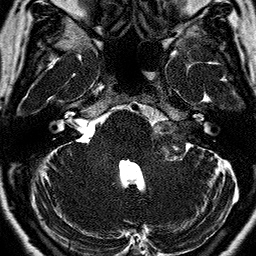
Axial 1.5 T MRI through the temporal bones and posterior fossa of a female patient; standard radiological display.
High-resolution T2-weighted (DRIVE) image, slice 18/40 from the bottom; slice spacing 0.7 mm.
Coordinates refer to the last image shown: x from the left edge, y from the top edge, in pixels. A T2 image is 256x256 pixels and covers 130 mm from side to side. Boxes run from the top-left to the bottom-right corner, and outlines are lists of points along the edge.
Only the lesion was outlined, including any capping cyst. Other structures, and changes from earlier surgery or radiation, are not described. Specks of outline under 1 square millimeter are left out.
Left vestibular schwannoma: outline (x=195, y=120), (x=181, y=120), (x=180, y=122), (x=163, y=120), (x=153, y=125), (x=150, y=131), (x=149, y=147), (x=154, y=158), (x=157, y=161), (x=174, y=163), (x=181, y=160), (x=185, y=153), (x=189, y=135), (x=199, y=129), (x=199, y=123). It measures 29 x 23 mm on this slice (longest diameter and the width at right angles to it). Compared with the bright fluid it appears gray.
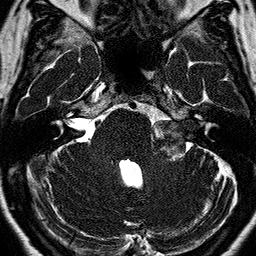
Slice 20 of 40, 1.4 mm higher.
Tumor: outline (x=199, y=121), (x=196, y=119), (x=188, y=119), (x=181, y=122), (x=159, y=120), (x=151, y=128), (x=149, y=136), (x=149, y=148), (x=151, y=153), (x=161, y=159), (x=180, y=162), (x=185, y=157), (x=187, y=133), (x=198, y=130), (x=200, y=128). It measures 29 x 24 mm on this slice (longest diameter and the width at right angles to it). Its signal is lower than that of CSF on this sequence.
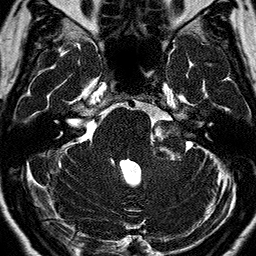
Slice 22 of 40, 1.4 mm higher.
Tumor: outline (x=158, y=120), (x=149, y=134), (x=151, y=152), (x=154, y=157), (x=181, y=162), (x=184, y=158), (x=186, y=141), (x=183, y=138), (x=184, y=132), (x=198, y=130), (x=199, y=124), (x=195, y=124), (x=194, y=121), (x=180, y=120), (x=176, y=122), (x=170, y=122), (x=164, y=119). It measures 28 x 24 mm on this slice (longest diameter and the width at right angles to it). It is darker than the cerebrospinal fluid.
These levels pass through the middle part of the tumor, which is 21 mm tall in all.